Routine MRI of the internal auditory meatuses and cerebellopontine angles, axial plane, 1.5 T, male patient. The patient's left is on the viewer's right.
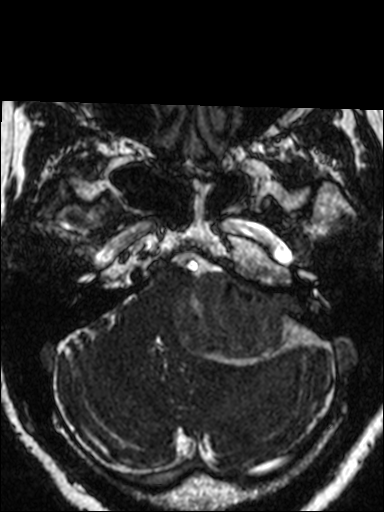
Slice 44 of 88, thin-slice T2-weighted CISS (0.7 mm spacing, numbered from below).
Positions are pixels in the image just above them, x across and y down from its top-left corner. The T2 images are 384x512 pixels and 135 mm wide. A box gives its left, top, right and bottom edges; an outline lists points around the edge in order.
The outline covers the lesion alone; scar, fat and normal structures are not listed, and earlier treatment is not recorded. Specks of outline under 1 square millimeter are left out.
There is a left-sided vestibular schwannoma, outline (175 294), (173 320), (179 337), (200 356), (269 357), (280 349), (283 317), (302 313), (293 295), (277 291), (270 298), (225 273), (203 273). Longest in-plane diameter 46 mm, perpendicular width 30 mm. Its signal is lower than that of CSF on this sequence.
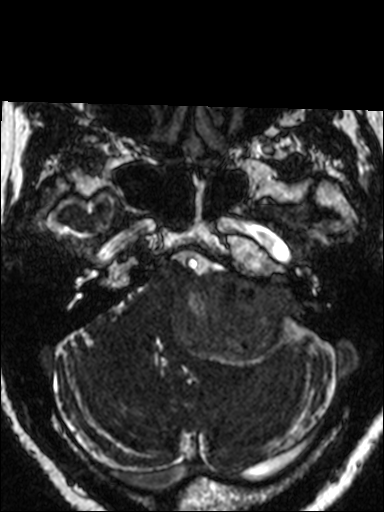
Slice 46 of 88.
The tumor on this image: outline (170 305), (173 332), (184 347), (203 357), (247 361), (265 354), (279 340), (283 318), (301 314), (300 304), (289 288), (261 286), (222 271), (206 271), (182 284). Longest in-plane diameter 46 mm, perpendicular width 33 mm. It is darker than the cerebrospinal fluid.
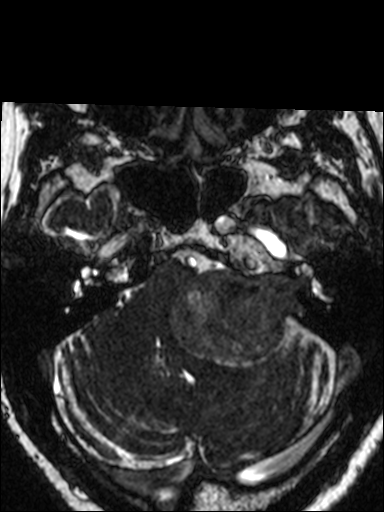
Slice 48 of 88.
The tumor on this image: outline (173 297), (169 323), (179 343), (216 362), (256 365), (284 343), (286 316), (302 311), (295 295), (306 279), (276 275), (247 279), (232 271), (211 269), (186 280). Longest in-plane diameter 51 mm, perpendicular width 37 mm. Compared with the bright fluid it appears gray.
These levels pass through the lower part of the tumor, which is 43 mm tall in all.